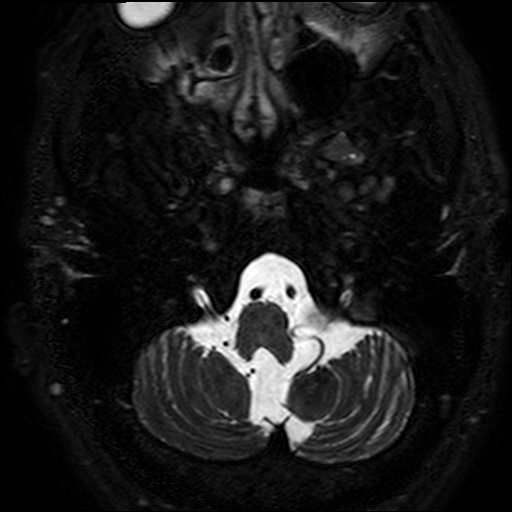
Axial MRI of the internal auditory canals at 3 T in a male patient, from routine clinical care. The patient's right is on the left of the image. The slices are somewhat oblique; heights and depths follow the stack.
T2-weighted, slice 11 of 60 (counted upward, 0.8 mm apart).
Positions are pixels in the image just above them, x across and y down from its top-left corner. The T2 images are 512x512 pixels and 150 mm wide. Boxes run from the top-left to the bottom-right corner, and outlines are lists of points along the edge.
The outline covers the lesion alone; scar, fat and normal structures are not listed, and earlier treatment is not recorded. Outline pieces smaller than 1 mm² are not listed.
There is a left-sided vestibular schwannoma (acoustic neuroma), box {"x1": 303, "y1": 309, "x2": 332, "y2": 332}. It measures 8.8 x 6.3 mm on this slice (longest diameter and the width at right angles to it). This slice clips the lower edge of the tumor.
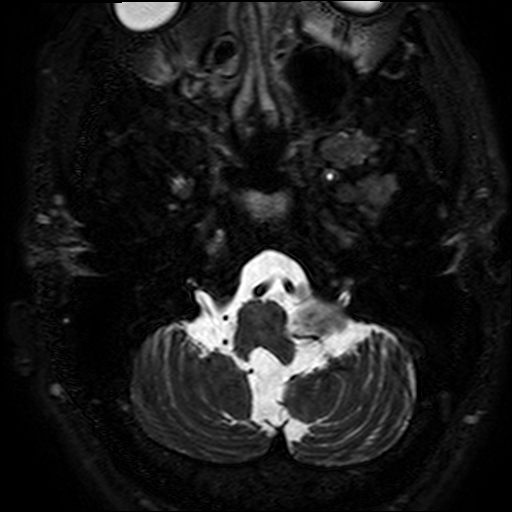
Slice 13 of 60, 1.5 mm higher.
Schwannoma, box {"x1": 300, "y1": 304, "x2": 346, "y2": 333}. It measures 14 x 9.4 mm on this slice (longest diameter and the width at right angles to it). Compared with the bright fluid it appears gray.
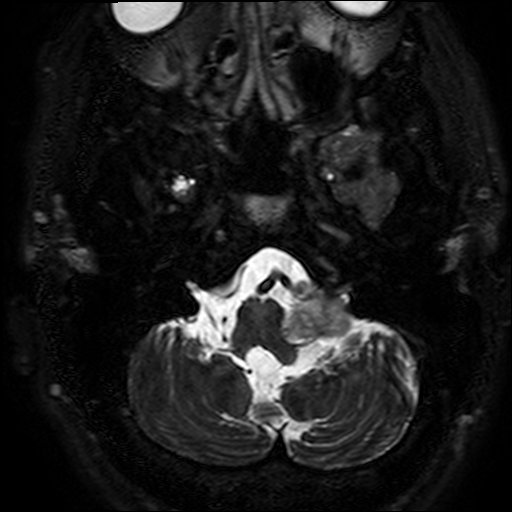
Slice 15 of 60, 1.5 mm higher.
Schwannoma, box {"x1": 288, "y1": 281, "x2": 349, "y2": 341}. It measures 20 x 19 mm on this slice (longest diameter and the width at right angles to it).
These levels pass through the lower part of the tumor, which is 33 mm tall in all.